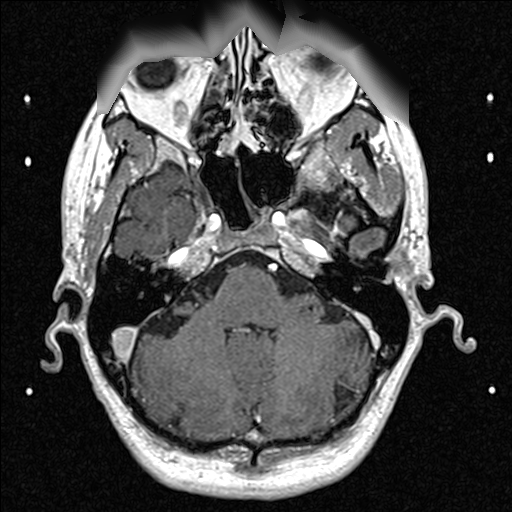
Stereotactic planning MRI (1.5 T), axial, 58-year-old man. Standard radiological display.
Slice 44 of 160, post-gadolinium T1-weighted (1 mm spacing, numbered from below).
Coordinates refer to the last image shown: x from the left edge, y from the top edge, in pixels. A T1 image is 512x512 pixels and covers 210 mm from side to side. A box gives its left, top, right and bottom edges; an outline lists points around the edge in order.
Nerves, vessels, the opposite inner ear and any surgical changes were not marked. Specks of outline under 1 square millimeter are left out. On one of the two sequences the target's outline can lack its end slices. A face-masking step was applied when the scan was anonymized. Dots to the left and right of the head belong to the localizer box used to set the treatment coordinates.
Cochlea on the right, box [156, 273, 167, 281].
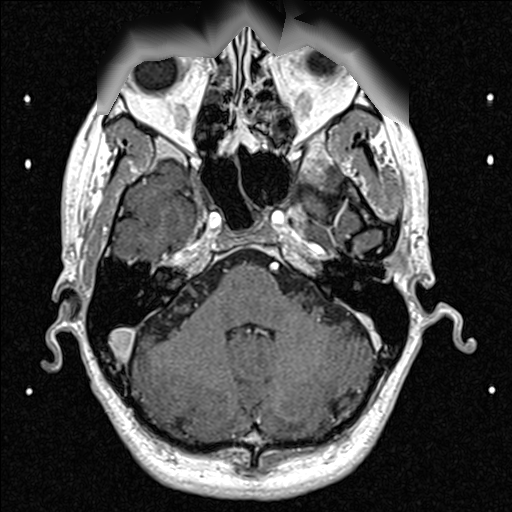
Next slice up, post-gadolinium T1-weighted (45 of 160).
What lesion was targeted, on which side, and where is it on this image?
On the patient's right side there is a vestibular schwannoma (acoustic neuroma): box [170, 278, 180, 289]. Longest in-plane diameter 5.6 mm, perpendicular width 3 mm. This slice clips the lower edge of the tumor.
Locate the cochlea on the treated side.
Cochlea on the right, box [155, 271, 169, 281].
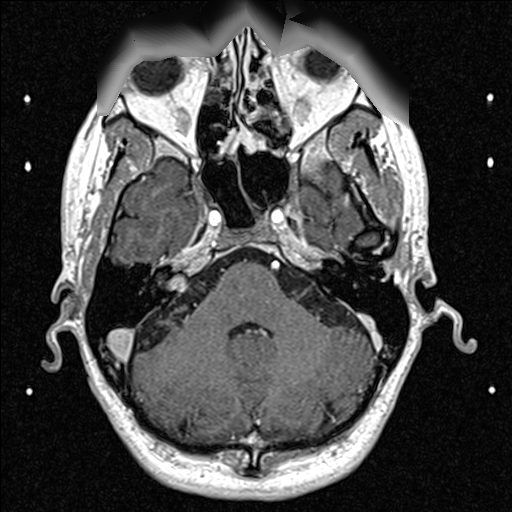
Next slice up, post-gadolinium T1-weighted (46 of 160).
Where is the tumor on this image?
Tumor: outline (187, 285), (186, 290), (182, 293), (179, 292), (177, 290), (171, 290), (168, 287), (169, 282), (177, 275), (184, 277). Longest in-plane diameter 7.7 mm, perpendicular width 7.3 mm. Enhancement is strong and mostly uniform.
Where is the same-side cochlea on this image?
Cochlea on the right, box [154, 272, 169, 282].
These levels pass through the lower part of the tumor, which is 8 mm tall in all.
Over all slices, the tumor's outline comes within 1 mm of the cochlea's.